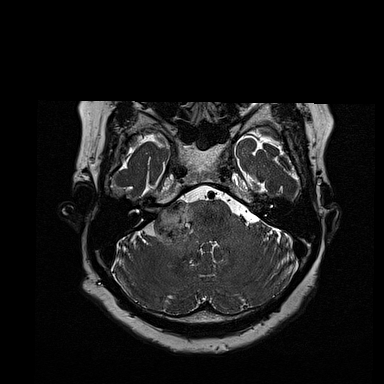
Axial MRI of the internal auditory canals at 3 T in a female patient, from routine clinical care. The patient's right is on the left of the image.
High-resolution T2-weighted (SPACE), slice 28 of 60 (counted upward, 0.5 mm apart).
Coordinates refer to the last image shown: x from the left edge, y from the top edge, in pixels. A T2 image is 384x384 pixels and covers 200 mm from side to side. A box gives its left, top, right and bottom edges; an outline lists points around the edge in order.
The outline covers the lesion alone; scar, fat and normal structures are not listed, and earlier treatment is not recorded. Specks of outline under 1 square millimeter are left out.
On the patient's right side there is a vestibular schwannoma: outline [183, 200], [179, 200], [167, 208], [161, 209], [155, 218], [154, 231], [158, 234], [159, 238], [167, 243], [172, 243], [181, 239], [190, 233], [195, 225], [195, 214], [190, 205]. Longest in-plane diameter 24 mm, perpendicular width 21 mm. It is darker than the cerebrospinal fluid.
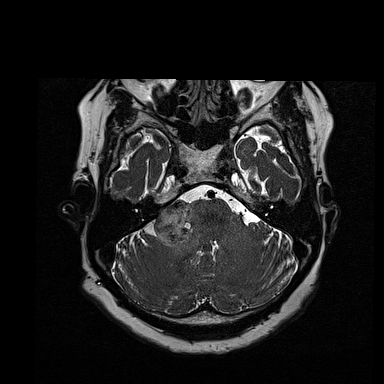
Slice 30 of 60, 1 mm higher.
Tumor: outline [182, 200], [175, 201], [164, 208], [155, 222], [155, 231], [159, 239], [168, 246], [176, 246], [183, 243], [193, 234], [195, 223], [194, 212], [192, 207]. Longest in-plane diameter 25 mm, perpendicular width 21 mm. Compared with the bright fluid it appears gray.
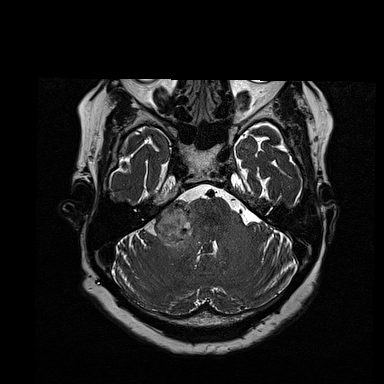
Slice 32 of 60, 1 mm higher.
Tumor: outline [185, 200], [173, 200], [157, 218], [155, 224], [156, 234], [159, 241], [166, 246], [178, 246], [186, 242], [194, 232], [196, 215], [189, 203]. Longest in-plane diameter 26 mm, perpendicular width 20 mm. It is darker than the cerebrospinal fluid.
These levels pass through the middle part of a right vestibular schwannoma that spans 22 mm from bottom to top.